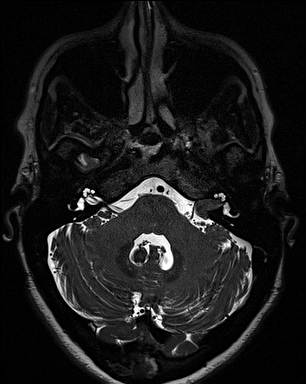
Axial 3 T MRI through the temporal bones and posterior fossa of a female patient; standard radiological display.
High-resolution T2-weighted (SPACE) image, slice 26/60 from the bottom; slice spacing 0.5 mm.
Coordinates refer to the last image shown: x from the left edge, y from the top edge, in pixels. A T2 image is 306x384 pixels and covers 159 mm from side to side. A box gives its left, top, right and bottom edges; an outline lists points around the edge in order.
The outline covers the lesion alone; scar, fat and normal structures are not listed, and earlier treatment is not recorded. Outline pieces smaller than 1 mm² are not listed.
There is a left-sided vestibular schwannoma (acoustic neuroma), box [194, 199, 221, 218]. Longest in-plane diameter 14 mm, perpendicular width 10 mm. It is darker than the cerebrospinal fluid.
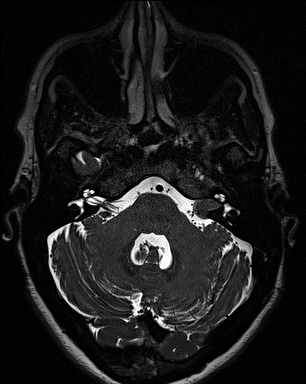
Slice 28 of 60.
The tumor on this image: box [193, 199, 221, 219]. Longest in-plane diameter 15 mm, perpendicular width 11 mm.
These levels pass through the middle part of the tumor, which is 7 mm tall in all.